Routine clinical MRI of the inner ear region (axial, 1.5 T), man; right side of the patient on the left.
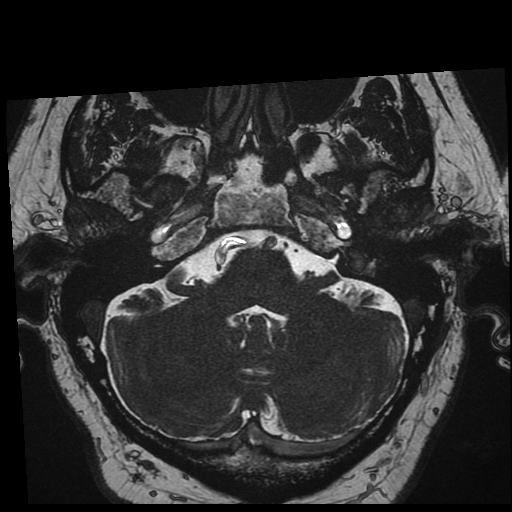
High-resolution T2-weighted (FIESTA) image, slice 15/64 from the bottom; slice spacing 0.5 mm.
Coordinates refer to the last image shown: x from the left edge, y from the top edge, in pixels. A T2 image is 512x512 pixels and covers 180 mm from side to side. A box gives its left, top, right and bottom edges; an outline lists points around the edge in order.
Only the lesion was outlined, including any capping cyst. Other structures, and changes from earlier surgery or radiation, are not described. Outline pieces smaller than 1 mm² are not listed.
On the patient's right side there is a vestibular schwannoma (acoustic neuroma): outline (182,270), (175,270), (169,276), (168,281), (167,281), (167,285), (170,288), (177,288), (179,286), (179,284), (185,278), (185,273). Longest in-plane diameter 7.5 mm, perpendicular width 5 mm. Compared with the bright fluid it appears gray. This slice clips the lower edge of the tumor.
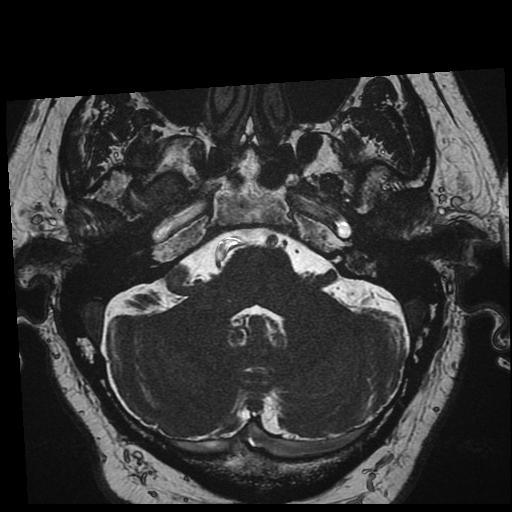
Slice 17 of 64.
The tumor on this image: outline (185,266), (177,266), (168,274), (168,276), (167,276), (167,287), (169,290), (179,286), (181,283), (183,283), (185,281), (185,279), (187,277), (187,268). Longest in-plane diameter 10 mm, perpendicular width 6.3 mm. Its signal is lower than that of CSF on this sequence.
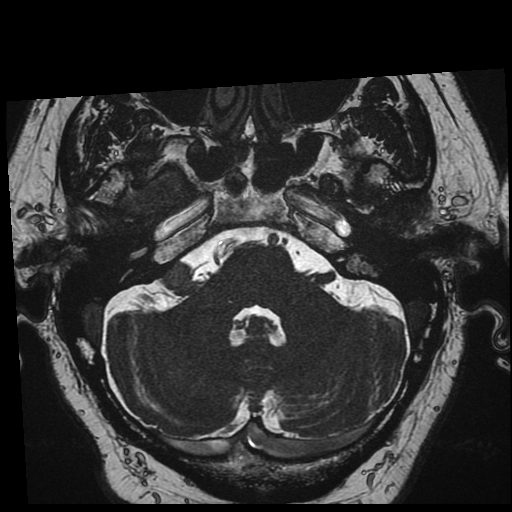
Slice 19 of 64.
The tumor on this image: outline (185,264), (177,264), (175,267), (173,267), (167,273), (167,275), (165,276), (165,279), (164,279), (164,285), (166,287), (168,287), (168,288), (181,288), (183,286), (184,282), (186,281), (187,275), (188,275), (188,268). Longest in-plane diameter 10 mm, perpendicular width 7.4 mm. It is darker than the cerebrospinal fluid.
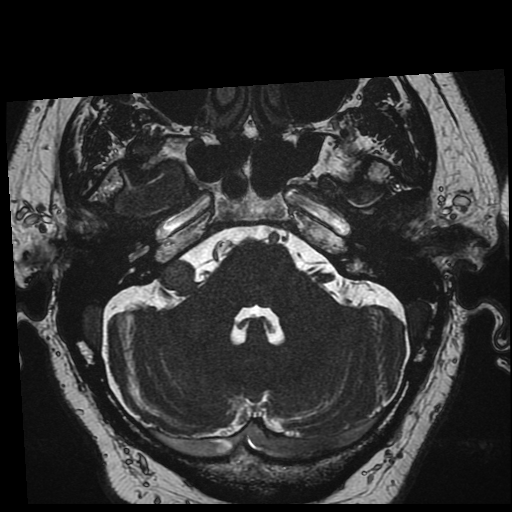
Slice 21 of 64.
The tumor on this image: outline (194,266), (187,261), (176,261), (175,263), (172,263), (165,269), (164,273), (161,276), (161,280), (168,289), (185,288), (188,285), (190,285), (195,278). Longest in-plane diameter 13 mm, perpendicular width 9.9 mm. It is darker than the cerebrospinal fluid.
These levels pass through the lower part of the tumor, which is 16 mm tall in all.